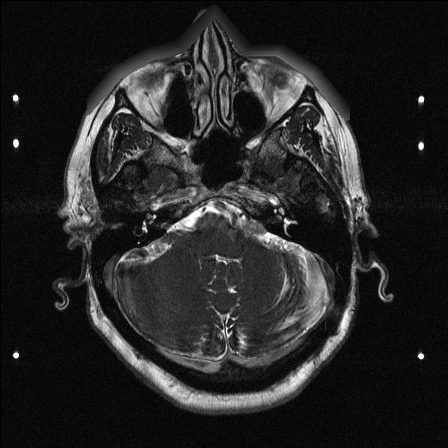
Axial MRI of the head at 1.5 T in a 62-year-old female patient, acquired for Gamma Knife radiosurgery planning. The patient's right is on the left of the image.
High-resolution T2-weighted (CISS), slice 31 of 80 (counted upward, 1.5 mm apart).
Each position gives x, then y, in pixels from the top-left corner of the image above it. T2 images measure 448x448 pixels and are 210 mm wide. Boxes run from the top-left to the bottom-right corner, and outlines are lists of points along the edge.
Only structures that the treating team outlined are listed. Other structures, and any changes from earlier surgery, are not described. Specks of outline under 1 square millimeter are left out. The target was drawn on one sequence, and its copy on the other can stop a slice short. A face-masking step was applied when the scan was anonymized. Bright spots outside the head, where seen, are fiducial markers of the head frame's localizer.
Vestibular schwannoma on the left, outline (268, 229), (264, 233), (249, 231), (248, 235), (243, 231), (242, 225), (245, 220), (250, 220), (257, 222). Longest in-plane diameter 12 mm, perpendicular width 7 mm. It is darker than the cerebrospinal fluid.
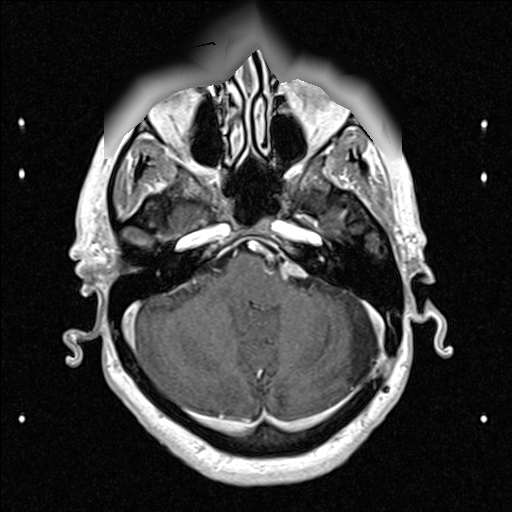
Nearly the same level, contrast-enhanced T1-weighted 3D gradient-echo, slice 37/120.
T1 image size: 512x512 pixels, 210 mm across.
Tumor: outline (282, 266), (284, 263), (288, 262), (296, 264), (301, 267), (308, 274), (307, 277), (305, 278), (291, 275), (288, 275), (287, 279), (285, 279), (281, 273). Longest in-plane diameter 11 mm, perpendicular width 7.2 mm. It enhances strongly and fairly evenly.
This level passes through the lower part of the tumor, which is 15 mm tall in all.